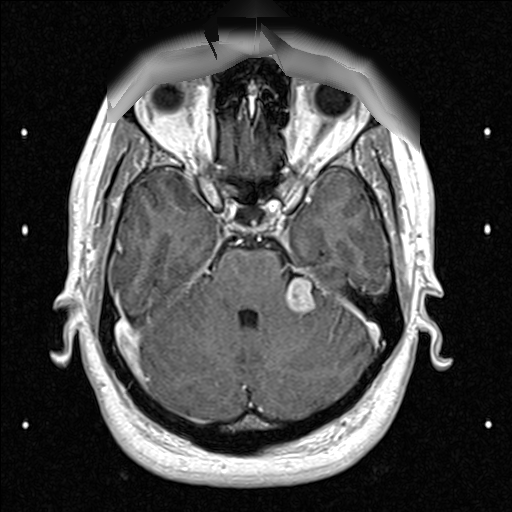
Axial MRI of the head at 1.5 T in a 52-year-old woman, acquired for Gamma Knife radiosurgery planning. The patient's right is on the left of the image.
Slice 43 of 120, post-gadolinium T1-weighted (1.5 mm spacing, numbered from below).
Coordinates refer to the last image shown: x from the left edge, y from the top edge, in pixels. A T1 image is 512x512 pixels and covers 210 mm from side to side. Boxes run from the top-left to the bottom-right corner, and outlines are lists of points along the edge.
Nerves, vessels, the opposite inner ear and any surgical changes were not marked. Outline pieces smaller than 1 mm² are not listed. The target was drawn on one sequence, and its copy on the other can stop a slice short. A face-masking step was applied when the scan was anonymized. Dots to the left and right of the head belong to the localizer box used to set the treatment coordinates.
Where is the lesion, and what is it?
There is a left-sided vestibular schwannoma (acoustic neuroma), box (x1=286 y1=278 x2=315 y2=314). Longest in-plane diameter 15 mm, perpendicular width 12 mm. The lesion enhances.
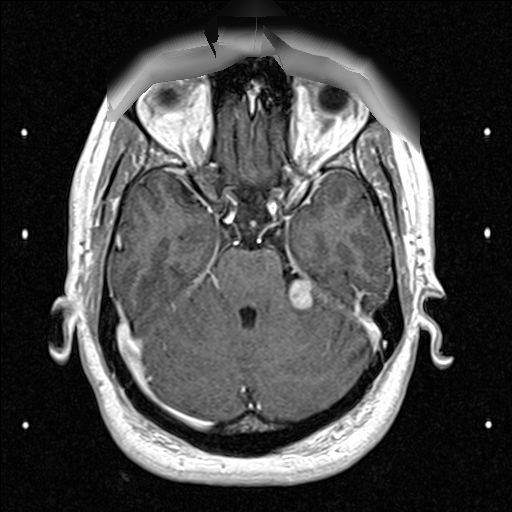
Post-gadolinium T1-weighted, one slice higher (44/120).
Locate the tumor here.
The tumor on this image: box (x1=289 y1=279 x2=313 y2=309). Longest in-plane diameter 13 mm, perpendicular width 10 mm. The lesion enhances fairly homogeneously.
These levels pass through the upper part of a left vestibular schwannoma (acoustic neuroma) that spans 20 mm from bottom to top.